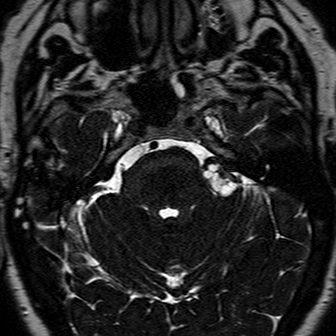
Routine MRI of the internal auditory meatuses and cerebellopontine angles, axial plane, 1.5 T, woman. The patient's left is on the viewer's right.
Heavily T2-weighted, slice 24 of 40 (counted upward, 0.7 mm apart).
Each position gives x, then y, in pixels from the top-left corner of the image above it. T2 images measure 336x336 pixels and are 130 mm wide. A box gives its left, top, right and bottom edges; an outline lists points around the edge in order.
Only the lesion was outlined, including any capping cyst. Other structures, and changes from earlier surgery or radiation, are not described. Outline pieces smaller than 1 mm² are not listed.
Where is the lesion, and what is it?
On the patient's left side there is a vestibular schwannoma (acoustic neuroma): outline (x=210, y=156), (x=203, y=163), (x=203, y=179), (x=212, y=189), (x=212, y=191), (x=215, y=191), (x=222, y=197), (x=229, y=197), (x=234, y=191), (x=240, y=188), (x=241, y=180), (x=238, y=180), (x=235, y=175), (x=230, y=173), (x=224, y=167), (x=220, y=158), (x=217, y=156). Longest in-plane diameter 17 mm, perpendicular width 13 mm.
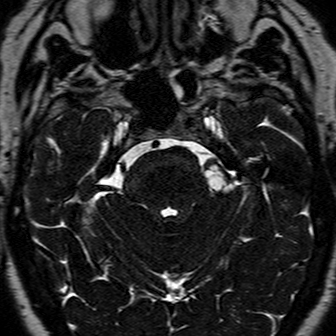
Slice 26 of 40, 1.4 mm higher.
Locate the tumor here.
Tumor: outline (x=208, y=159), (x=208, y=161), (x=203, y=164), (x=203, y=175), (x=206, y=178), (x=206, y=182), (x=208, y=183), (x=208, y=186), (x=212, y=188), (x=212, y=191), (x=217, y=193), (x=222, y=193), (x=232, y=183), (x=233, y=177), (x=223, y=168), (x=223, y=166), (x=220, y=164), (x=218, y=159). Longest in-plane diameter 14 mm, perpendicular width 10 mm.
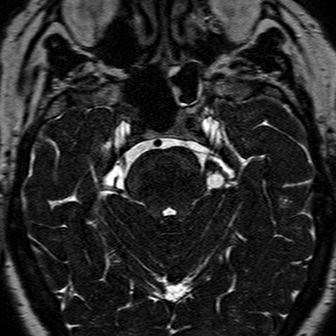
Slice 28 of 40, 1.4 mm higher.
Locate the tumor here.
Tumor: outline (x=207, y=160), (x=205, y=176), (x=203, y=177), (x=203, y=184), (x=206, y=188), (x=206, y=191), (x=214, y=191), (x=215, y=189), (x=224, y=188), (x=224, y=185), (x=229, y=180), (x=229, y=174), (x=223, y=171), (x=222, y=167), (x=220, y=167), (x=216, y=162), (x=212, y=160). Longest in-plane diameter 13 mm, perpendicular width 11 mm.
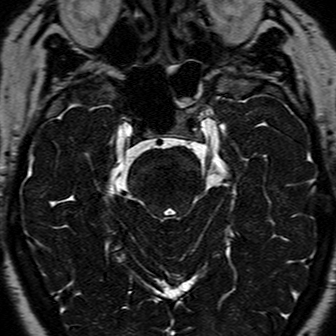
Slice 30 of 40, 1.4 mm higher.
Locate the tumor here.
Tumor: outline (x=208, y=175), (x=206, y=182), (x=209, y=187), (x=218, y=186), (x=223, y=182), (x=223, y=178), (x=221, y=177), (x=221, y=175), (x=219, y=173), (x=211, y=173). Longest in-plane diameter 6.7 mm, perpendicular width 5.5 mm. This slice clips the upper edge of the tumor.
These levels pass through the upper part of a left vestibular schwannoma (acoustic neuroma) that spans 20 mm from bottom to top.